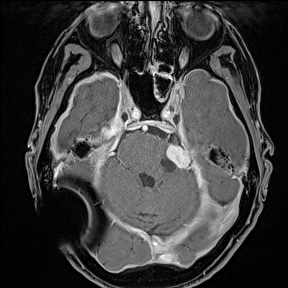
Routine clinical MRI of the inner ear region (axial, 3 T), woman; right side of the patient on the left.
Slice 29 of 44, post-gadolinium T1-weighted (1 mm spacing, numbered from below).
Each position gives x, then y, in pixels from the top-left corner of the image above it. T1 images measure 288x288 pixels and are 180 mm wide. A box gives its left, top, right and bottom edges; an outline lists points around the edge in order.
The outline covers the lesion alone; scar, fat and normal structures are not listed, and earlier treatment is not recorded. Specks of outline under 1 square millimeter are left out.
Vestibular schwannoma on the left, outline [169,144], [166,151], [166,157], [162,160], [162,164], [165,171], [171,172], [176,168], [187,169], [188,167], [190,167], [192,163], [190,151], [184,149], [181,146]. On this slice it is 20 mm along its longest axis and 19 mm across. The enhancement is patchy, and part of the lesion stays darker.
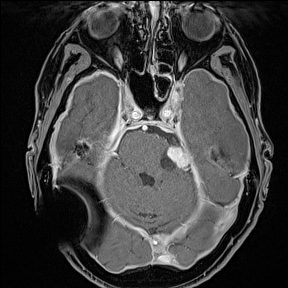
Slice 30 of 44, 1 mm higher.
Tumor: outline [166,147], [166,149], [163,153], [163,156], [161,158], [161,165], [163,168], [168,169], [168,170], [172,170], [176,166], [178,168], [185,168], [188,166], [187,158], [183,152], [183,148], [181,146], [171,145], [171,146]. On this slice it is 18 mm along its longest axis and 18 mm across. Enhancement is heterogeneous, with some poorly enhancing parts.
These levels pass through the upper part of a left vestibular schwannoma that spans 24 mm from bottom to top.